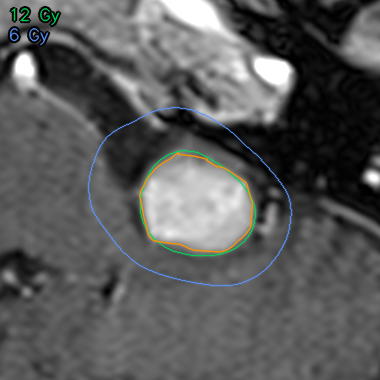
Close-up axial MR images (52 mm field) with the lines of a single-session Gamma Knife plan; 60-year-old male patient, patient's left on the viewer's right.
Lower level, T1-weighted with contrast.
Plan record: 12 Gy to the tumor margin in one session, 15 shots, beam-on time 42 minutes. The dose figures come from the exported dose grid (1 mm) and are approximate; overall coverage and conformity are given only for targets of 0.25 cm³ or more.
A left vestibular schwannoma (acoustic neuroma) is outlined in orange. The prescription dose of 12 Gy is drawn in green and the 6 Gy isodose in blue. The prescription line encloses essentially the whole target on this slice.
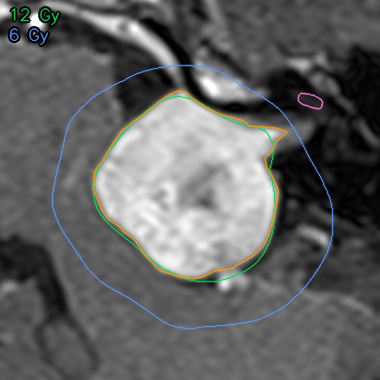
Level of the largest cross-section, T1-weighted with contrast.
The pink line outlines the left cochlea. The prescription line covers about 98% of the target on this slice. The cochlea lies outside the 6 Gy line on this slice.
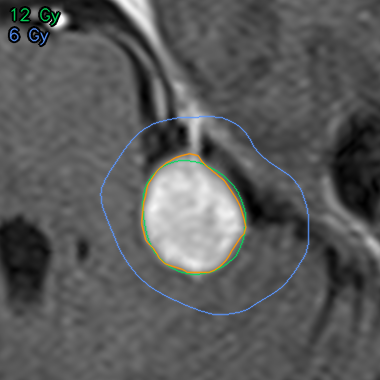
Upper level, T1-weighted with contrast.
The prescription line covers about 97% of the target on this slice.
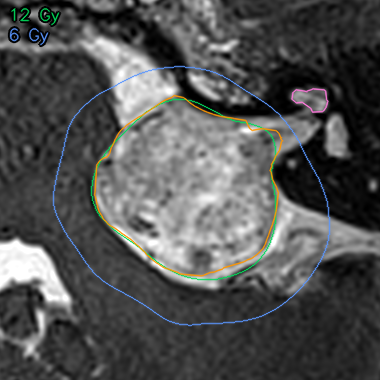
T2-weighted 3D turbo spin-echo, level of the cochlea.
The prescription line covers about 98% of the target on this slice. The cochlea lies outside the 6 Gy line on this slice.
The target volume is 6.8 cm³ and the prescription isodose volume is 7.1 cm³. Coverage is about 97% and selectivity about 0.93, for a Paddick conformity index of about 0.91. The gradient index is about 2.6. The maximum dose is about 27 Gy, so the prescription falls on the 44% isodose.
Whole-cochlea dose: mean ~2.9 Gy, maximum ~4 Gy.